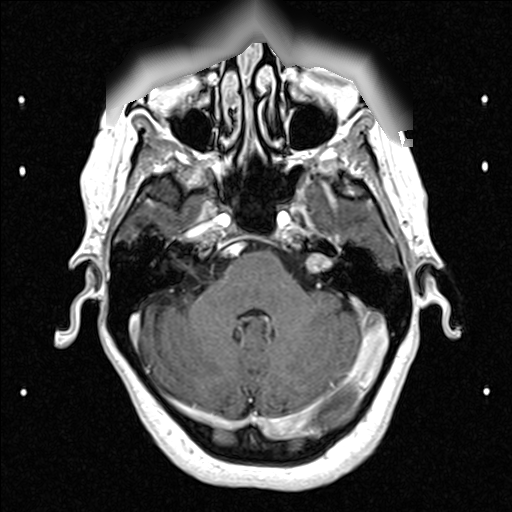
57-year-old female patient. Axial 1.5 T MRI through the skull base and posterior fossa, done to plan Gamma Knife treatment; right side of the patient on the left.
Contrast-enhanced T1-weighted image, slice 38/120 from the bottom; slice spacing 1.5 mm.
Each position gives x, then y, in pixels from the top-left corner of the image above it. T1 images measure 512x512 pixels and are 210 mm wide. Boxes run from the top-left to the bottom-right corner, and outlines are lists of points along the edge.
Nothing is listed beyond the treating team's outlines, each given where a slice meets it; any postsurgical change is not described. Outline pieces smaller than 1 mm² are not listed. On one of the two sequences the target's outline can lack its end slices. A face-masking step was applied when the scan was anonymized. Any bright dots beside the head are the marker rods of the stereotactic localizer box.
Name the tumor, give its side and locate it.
There is a left-sided vestibular schwannoma, outline [306,265], [308,259], [314,253], [323,255], [331,260], [332,262], [331,266], [328,268], [315,273], [309,270]. Longest in-plane diameter 11 mm, perpendicular width 8.1 mm. It enhances and is brighter than brain.
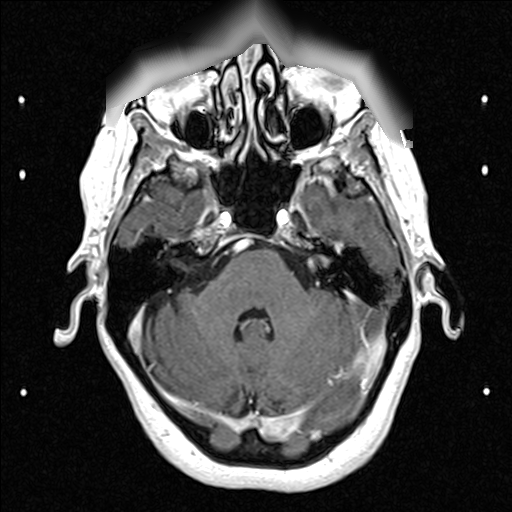
Contrast-enhanced T1-weighted, one slice higher (39/120).
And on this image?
The tumor on this image: 2 parts, box {"left": 318, "top": 256, "right": 330, "bottom": 267}; box {"left": 307, "top": 258, "right": 315, "bottom": 271}. This slice clips the upper edge of the tumor.
These levels pass through the upper part of a left vestibular schwannoma that spans 7.5 mm from bottom to top.